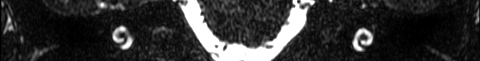
Routine clinical MRI of the inner ear region (coronal, 3 T), female patient; right side of the patient on the left.
T2-weighted, slice 24 of 75 (counted from the front, 0.3 mm apart).
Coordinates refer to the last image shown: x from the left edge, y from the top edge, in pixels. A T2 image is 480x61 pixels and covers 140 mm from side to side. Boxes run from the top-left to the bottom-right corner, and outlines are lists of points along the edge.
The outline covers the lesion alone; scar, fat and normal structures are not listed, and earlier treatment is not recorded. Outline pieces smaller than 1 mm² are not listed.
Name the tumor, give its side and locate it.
There is a right-sided acoustic neuroma (vestibular schwannoma), box left=120, top=34, right=126, bottom=38. Longest in-plane diameter 1.9 mm, perpendicular width 1.4 mm.
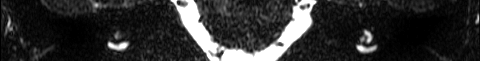
Slice 28 of 75, 1.2 mm further back.
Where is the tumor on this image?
Tumor: box left=119, top=30, right=141, bottom=38. Longest in-plane diameter 6.6 mm, perpendicular width 2.7 mm.
These levels pass through the front part of the tumor, which measures 7.6 mm from front to back in all.